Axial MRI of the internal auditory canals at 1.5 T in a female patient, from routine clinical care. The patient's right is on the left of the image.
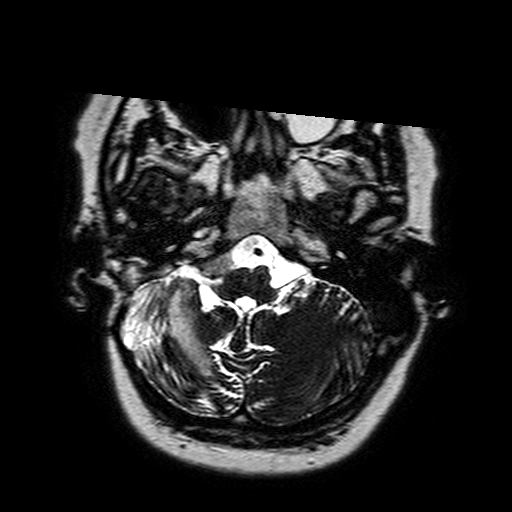
High-resolution T2-weighted (DRIVE) image, slice 28/72 from the bottom; slice spacing 0.6 mm.
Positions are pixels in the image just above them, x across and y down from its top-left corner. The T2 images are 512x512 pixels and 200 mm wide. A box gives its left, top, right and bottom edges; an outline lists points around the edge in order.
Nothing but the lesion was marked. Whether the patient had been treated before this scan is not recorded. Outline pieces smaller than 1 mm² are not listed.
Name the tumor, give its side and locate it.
There is a right-sided acoustic neuroma (vestibular schwannoma), box {"x1": 199, "y1": 253, "x2": 231, "y2": 280}. It measures 14 x 8.6 mm on this slice (longest diameter and the width at right angles to it). It is darker than the cerebrospinal fluid.
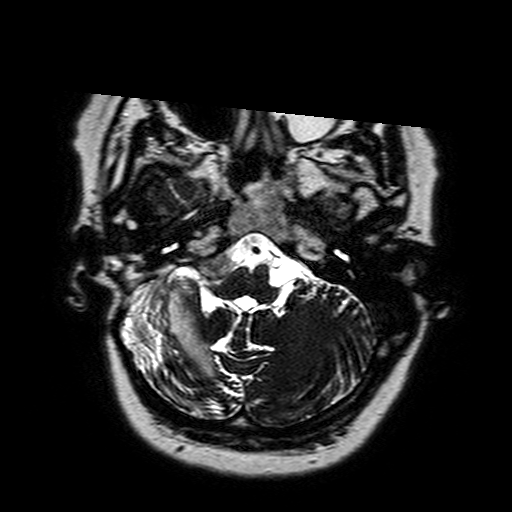
1.2 mm higher: slice 30/72.
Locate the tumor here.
The tumor on this image: box {"x1": 185, "y1": 252, "x2": 232, "y2": 281}. It measures 20 x 13 mm on this slice (longest diameter and the width at right angles to it).
These levels pass through the lower part of the tumor, which is 20 mm tall in all.